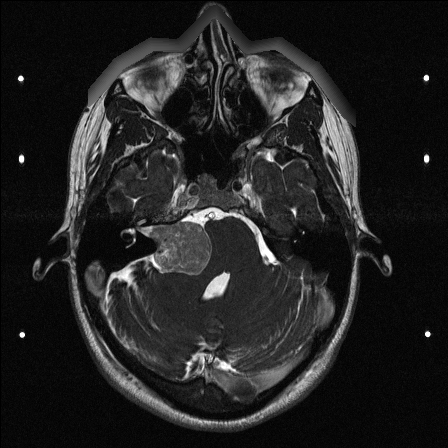
MRI through the posterior fossa, axial plane, 1.5 T. 35-year-old female patient; planning study for stereotactic radiosurgery. Anterior is up and the patient's left is on the viewer's right.
CISS image, slice 29/80 from the bottom; slice spacing 1.5 mm.
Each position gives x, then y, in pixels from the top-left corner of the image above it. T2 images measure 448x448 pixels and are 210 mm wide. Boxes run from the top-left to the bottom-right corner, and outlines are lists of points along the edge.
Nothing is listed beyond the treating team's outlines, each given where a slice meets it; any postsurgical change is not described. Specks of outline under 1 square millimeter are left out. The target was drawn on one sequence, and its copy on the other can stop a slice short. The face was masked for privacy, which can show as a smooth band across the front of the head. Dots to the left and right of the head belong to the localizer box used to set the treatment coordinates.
There is a right-sided vestibular schwannoma (acoustic neuroma), outline [207, 266], [201, 274], [194, 276], [164, 270], [154, 258], [157, 243], [147, 236], [153, 226], [179, 221], [199, 225], [208, 233], [212, 245]. On this slice it is 32 mm along its longest axis and 27 mm across. Compared with the bright fluid it appears gray.
The right cochlea: box left=138, top=219, right=145, bottom=225.
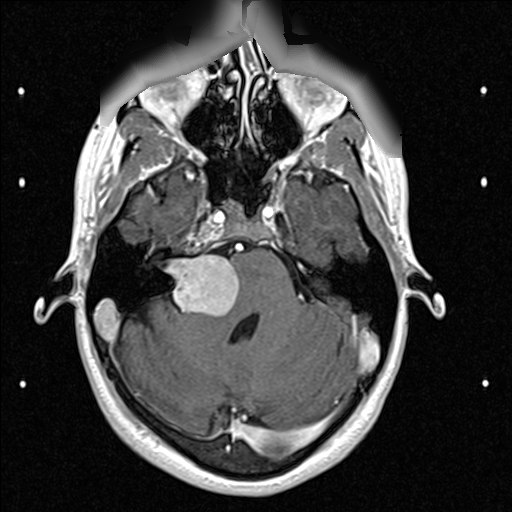
The matching T1-weighted with contrast slice (42 of 120).
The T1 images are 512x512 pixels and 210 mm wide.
Schwannoma, outline [176, 304], [173, 297], [176, 279], [165, 271], [171, 260], [202, 255], [225, 258], [234, 267], [240, 282], [239, 291], [234, 305], [225, 316], [186, 311]. On this slice it is 32 mm along its longest axis and 27 mm across. It enhances strongly and fairly evenly.
The right cochlea: box left=154, top=252, right=164, bottom=259.
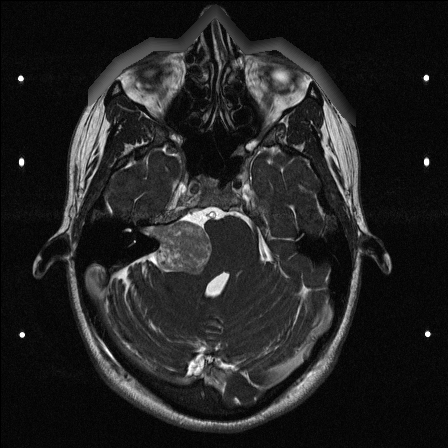
Next slice up, CISS (30 of 80).
Schwannoma, outline [202, 272], [196, 275], [160, 268], [155, 256], [160, 242], [150, 233], [152, 227], [179, 221], [189, 222], [202, 227], [208, 235], [211, 245], [210, 257]. On this slice it is 31 mm along its longest axis and 27 mm across. Its signal is lower than that of CSF on this sequence.
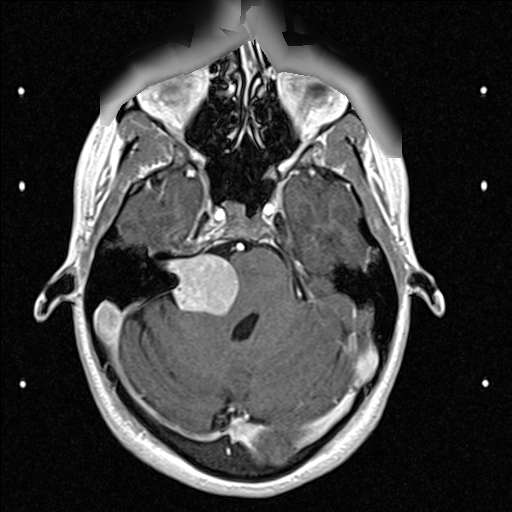
The matching T1-weighted with contrast slice (43 of 120).
Schwannoma, outline [167, 267], [169, 261], [200, 255], [213, 255], [227, 261], [235, 270], [239, 281], [237, 296], [228, 313], [216, 315], [178, 307], [173, 295], [180, 282], [179, 278]. On this slice it is 32 mm along its longest axis and 27 mm across.
The tumor is at its widest on T1 slice 43: 32 x 27 mm. Over all slices it is 21 mm tall, with a volume of 7.3 cm³.
The shortest distance from the tumor to the cochlea, over all slices, is 3.4 mm.